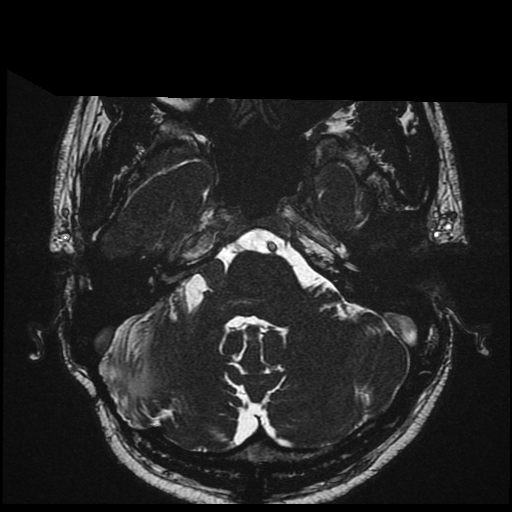
Axial MRI of the internal auditory canals at 1.5 T in a man, from routine clinical care. The patient's right is on the left of the image. The slices are somewhat oblique; heights and depths follow the stack.
High-resolution T2-weighted (FIESTA) image, slice 36/76 from the bottom; slice spacing 0.5 mm.
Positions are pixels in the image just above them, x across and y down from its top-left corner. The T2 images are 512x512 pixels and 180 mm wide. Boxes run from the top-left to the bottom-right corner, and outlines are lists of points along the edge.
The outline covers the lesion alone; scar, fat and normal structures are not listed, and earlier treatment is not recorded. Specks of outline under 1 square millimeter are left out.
Right acoustic neuroma (vestibular schwannoma): box (x1=184 y1=259 x2=225 y2=313). It measures 22 x 14 mm on this slice (longest diameter and the width at right angles to it).
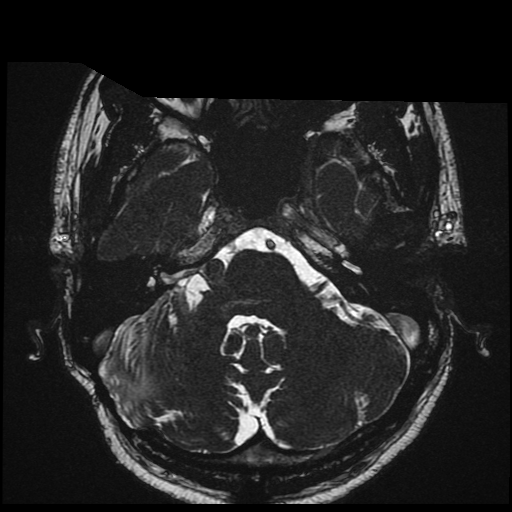
1 mm higher: slice 38/76.
Schwannoma, box (x1=183 y1=259 x2=225 y2=311). It measures 21 x 14 mm on this slice (longest diameter and the width at right angles to it).
These levels pass through the middle part of the tumor, which is 14 mm tall in all.